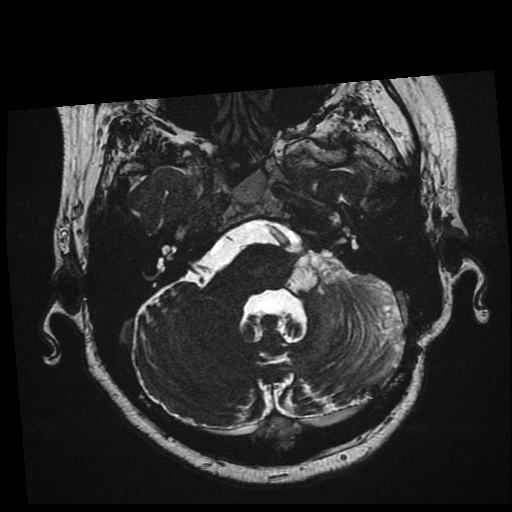
Axial MRI of the internal auditory canals at 1.5 T in a woman, from routine clinical care. The patient's right is on the left of the image.
Slice 36 of 72, high-resolution T2-weighted (FIESTA) (0.5 mm spacing, numbered from below).
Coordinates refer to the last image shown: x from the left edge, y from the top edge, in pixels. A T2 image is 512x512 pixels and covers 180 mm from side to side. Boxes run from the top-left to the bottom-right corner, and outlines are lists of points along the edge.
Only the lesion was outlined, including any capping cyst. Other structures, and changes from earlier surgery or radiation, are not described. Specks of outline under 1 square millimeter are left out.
Acoustic neuroma (vestibular schwannoma) on the left, outline [334,253], [327,249], [323,249], [320,253], [309,250], [309,253], [302,257], [297,263], [295,271], [292,273], [286,283], [287,289], [295,292], [311,290], [317,283], [318,267], [322,265], [326,259], [332,258]. Longest in-plane diameter 21 mm, perpendicular width 12 mm.
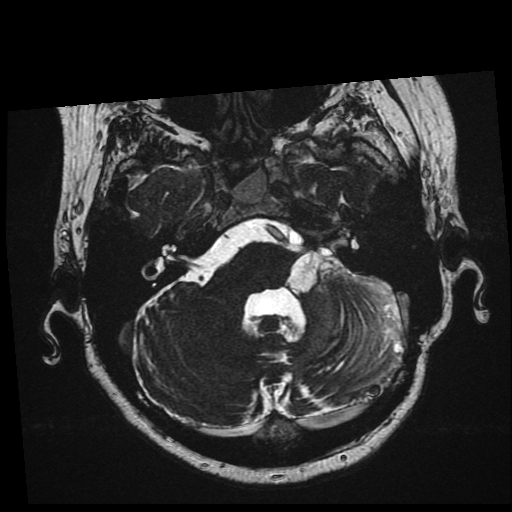
1 mm higher: slice 38/72.
Tumor: box {"left": 287, "top": 247, "right": 333, "bottom": 293}. Longest in-plane diameter 20 mm, perpendicular width 12 mm.
These levels pass through the lower part of a left acoustic neuroma (vestibular schwannoma) that spans 18 mm from bottom to top.